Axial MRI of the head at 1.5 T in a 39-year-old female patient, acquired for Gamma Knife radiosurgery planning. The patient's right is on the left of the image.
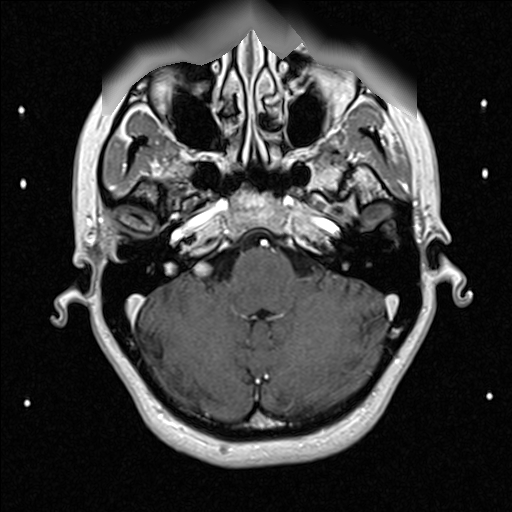
Post-gadolinium T1-weighted image, slice 42/120 from the bottom; slice spacing 1.5 mm.
Findings:
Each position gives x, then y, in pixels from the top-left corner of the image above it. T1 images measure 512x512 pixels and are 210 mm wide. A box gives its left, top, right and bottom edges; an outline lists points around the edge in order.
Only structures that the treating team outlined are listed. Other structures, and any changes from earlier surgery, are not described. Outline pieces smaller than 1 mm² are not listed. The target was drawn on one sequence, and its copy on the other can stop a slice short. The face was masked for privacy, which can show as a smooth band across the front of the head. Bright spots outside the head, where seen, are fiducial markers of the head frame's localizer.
Vestibular schwannoma on the right, outline (211,268), (207,275), (202,277), (198,276), (196,274), (194,269), (195,265), (199,262), (205,263). On this slice it is 7.2 mm along its longest axis and 5.9 mm across. It is bright after contrast. This is the lowest slice with a tumor outline.
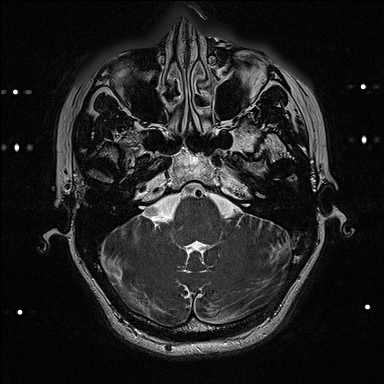
The matching T2-weighted 3D turbo spin-echo slice (15 of 40).
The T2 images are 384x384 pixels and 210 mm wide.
Tumor: outline (159,210), (156,216), (151,217), (147,216), (145,211), (146,208), (149,206), (154,206). On this slice it is 7.5 mm along its longest axis and 6.3 mm across. Compared with the bright fluid it appears gray.
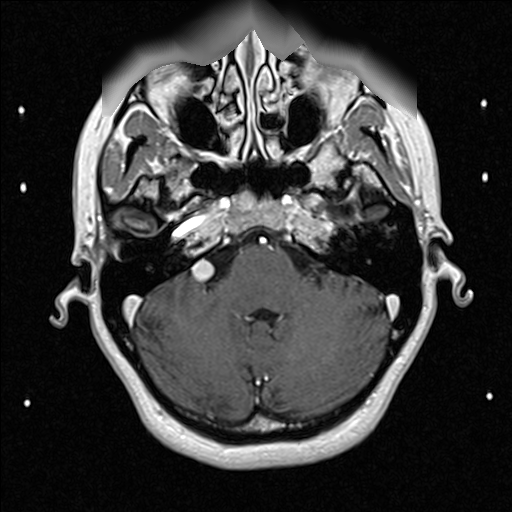
Slice 43 of 120, post-gadolinium T1-weighted.
Tumor: outline (192,270), (193,266), (200,260), (205,260), (208,261), (214,268), (212,275), (208,279), (201,282), (195,279). On this slice it is 9.4 mm along its longest axis and 9.1 mm across. It enhances strongly and fairly evenly.
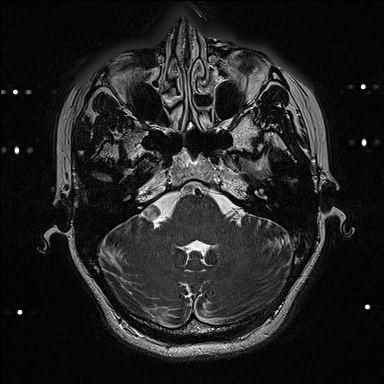
The matching T2-weighted 3D turbo spin-echo slice (16 of 40).
Tumor: outline (160,211), (159,216), (151,221), (146,219), (143,212), (144,210), (148,205), (153,204), (157,206). On this slice it is 9.6 mm along its longest axis and 9.3 mm across.
Right cochlea: box (x1=124 y1=195 x2=130 y2=201).
Impression:
These levels pass through the lower part of the tumor, which is 15 mm tall in all.
At their closest over all slices, the outlines of the tumor and the cochlea are 1.3 mm apart.